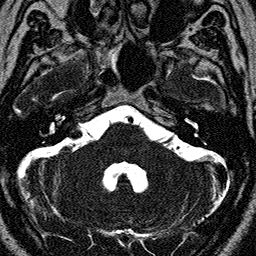
Axial MRI of the internal auditory canals at 1 T in a man, from routine clinical care. The patient's right is on the left of the image.
Thin-slice T2-weighted, slice 13 of 30 (counted upward, 0.7 mm apart).
FINDINGS:
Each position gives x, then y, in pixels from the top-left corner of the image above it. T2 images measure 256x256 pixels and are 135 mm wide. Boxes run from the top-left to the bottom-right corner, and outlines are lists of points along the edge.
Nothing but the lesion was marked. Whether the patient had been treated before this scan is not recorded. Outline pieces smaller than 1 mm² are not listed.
On the patient's right side there is a vestibular schwannoma (acoustic neuroma): outline (x=62, y=122), (x=61, y=132), (x=66, y=137), (x=72, y=138), (x=72, y=139), (x=77, y=139), (x=82, y=136), (x=82, y=133), (x=77, y=130), (x=77, y=125), (x=76, y=124), (x=74, y=124), (x=72, y=122). Longest in-plane diameter 13 mm, perpendicular width 8.5 mm. It is darker than the cerebrospinal fluid.
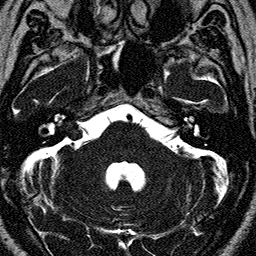
1.4 mm higher: slice 15/30.
Tumor: outline (x=64, y=119), (x=63, y=124), (x=60, y=127), (x=60, y=130), (x=62, y=132), (x=64, y=132), (x=71, y=141), (x=76, y=142), (x=76, y=141), (x=81, y=140), (x=82, y=139), (x=82, y=131), (x=79, y=128), (x=79, y=124), (x=73, y=120), (x=65, y=120). Longest in-plane diameter 14 mm, perpendicular width 9.7 mm.
Summary:
These levels pass through the lower part of the tumor, which is 8.4 mm tall in all.